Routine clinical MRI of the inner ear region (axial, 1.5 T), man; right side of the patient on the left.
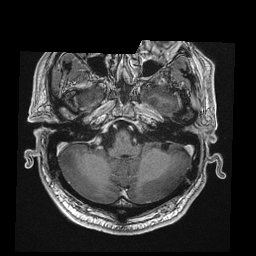
Post-gadolinium T1-weighted image, slice 27/116 from the bottom; slice spacing 1.5 mm.
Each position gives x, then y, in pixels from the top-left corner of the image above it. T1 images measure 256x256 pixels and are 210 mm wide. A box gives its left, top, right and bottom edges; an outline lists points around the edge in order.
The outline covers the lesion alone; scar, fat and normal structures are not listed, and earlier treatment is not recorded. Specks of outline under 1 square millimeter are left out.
Acoustic neuroma (vestibular schwannoma) on the right, box [93, 137, 102, 145]. It measures 7.9 x 6.9 mm on this slice (longest diameter and the width at right angles to it). The lesion enhances. The tumor's outline begins on this slice and continues upward.
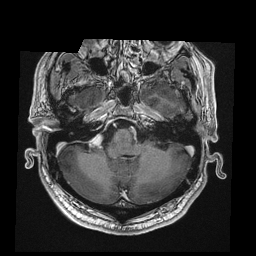
1.5 mm higher: slice 28/116.
The tumor on this image: box [89, 134, 103, 148]. It measures 14 x 9 mm on this slice (longest diameter and the width at right angles to it).
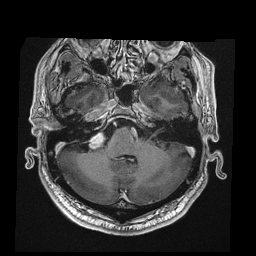
1.5 mm higher: slice 29/116.
The tumor on this image: 2 parts, box [88, 132, 105, 149]; box [84, 129, 89, 133].
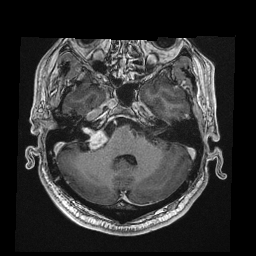
1.5 mm higher: slice 30/116.
The tumor on this image: box [82, 127, 108, 150]. It measures 24 x 20 mm on this slice (longest diameter and the width at right angles to it).
These levels pass through the lower part of the tumor, which is 18 mm tall in all.